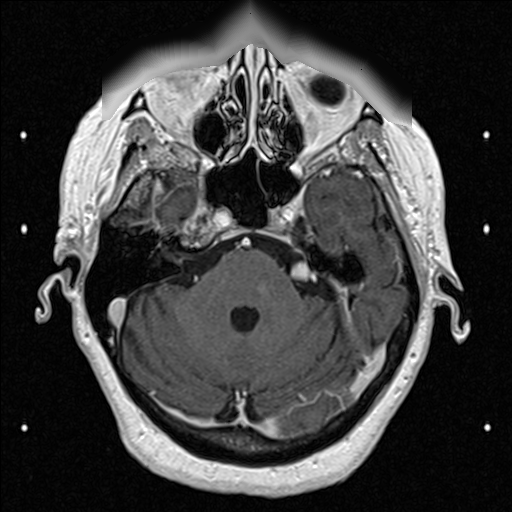
Stereotactic planning MRI (1.5 T), axial, 72-year-old female patient. Standard radiological display.
Contrast-enhanced T1-weighted, slice 41 of 120 (counted upward, 1.5 mm apart).
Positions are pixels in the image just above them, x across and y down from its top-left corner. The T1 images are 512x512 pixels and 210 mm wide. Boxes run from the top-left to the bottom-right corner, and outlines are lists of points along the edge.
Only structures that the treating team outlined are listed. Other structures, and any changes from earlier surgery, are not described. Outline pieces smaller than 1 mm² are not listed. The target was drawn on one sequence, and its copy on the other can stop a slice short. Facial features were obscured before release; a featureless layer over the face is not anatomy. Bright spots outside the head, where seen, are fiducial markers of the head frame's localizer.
Left vestibular schwannoma: outline (292,276), (291,271), (294,266), (300,262), (306,263), (310,271), (309,276), (306,280), (296,279). It measures 8 x 7.8 mm on this slice (longest diameter and the width at right angles to it). It enhances strongly and fairly evenly.
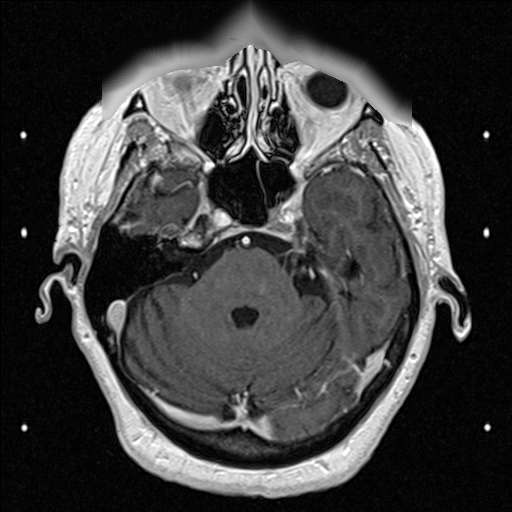
Contrast-enhanced T1-weighted, one slice higher (42/120).
Schwannoma, box (x1=302 y1=267 x2=305 y2=271). It measures 1.5 x 1.2 mm on this slice (longest diameter and the width at right angles to it). This slice clips the upper edge of the tumor.
These levels pass through the upper part of a left vestibular schwannoma that spans 12 mm from bottom to top.